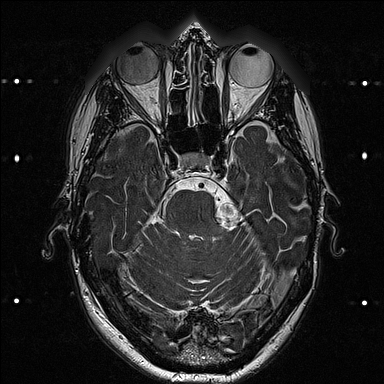
MRI through the posterior fossa, axial plane, 1.5 T. 65-year-old female patient; planning study for stereotactic radiosurgery. Anterior is up and the patient's left is on the viewer's right.
High-resolution T2-weighted, slice 22 of 40 (counted upward, 1.5 mm apart).
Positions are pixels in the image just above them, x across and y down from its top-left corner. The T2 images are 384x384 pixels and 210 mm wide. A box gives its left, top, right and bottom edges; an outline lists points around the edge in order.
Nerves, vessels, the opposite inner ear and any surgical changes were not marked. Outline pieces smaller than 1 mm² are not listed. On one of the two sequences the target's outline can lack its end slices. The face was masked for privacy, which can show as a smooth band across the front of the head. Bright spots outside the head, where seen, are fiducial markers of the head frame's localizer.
Acoustic neuroma (vestibular schwannoma) on the left, box {"left": 216, "top": 202, "right": 240, "bottom": 228}. On this slice it is 14 mm along its longest axis and 13 mm across.
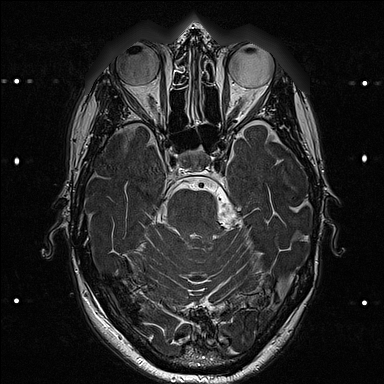
Next slice up, high-resolution T2-weighted (23 of 40).
Tumor: box {"left": 218, "top": 204, "right": 239, "bottom": 227}. On this slice it is 13 mm along its longest axis and 11 mm across.
These levels pass through the upper part of the tumor, which is 24 mm tall in all.